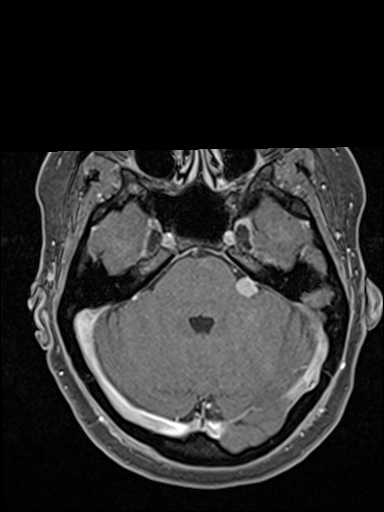
Routine MRI of the internal auditory meatuses and cerebellopontine angles, axial plane, 1.5 T, female patient. The patient's left is on the viewer's right.
Post-gadolinium T1-weighted image, slice 23/36 from the bottom; slice spacing 0.9 mm.
Findings:
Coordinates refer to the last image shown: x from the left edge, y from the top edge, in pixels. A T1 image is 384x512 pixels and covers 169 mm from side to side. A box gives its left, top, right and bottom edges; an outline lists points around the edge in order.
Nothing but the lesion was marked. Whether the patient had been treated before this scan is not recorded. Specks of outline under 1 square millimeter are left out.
Vestibular schwannoma on the left, box left=236, top=277, right=258, bottom=297. On this slice it is 11 mm along its longest axis and 9 mm across. The lesion enhances fairly homogeneously.
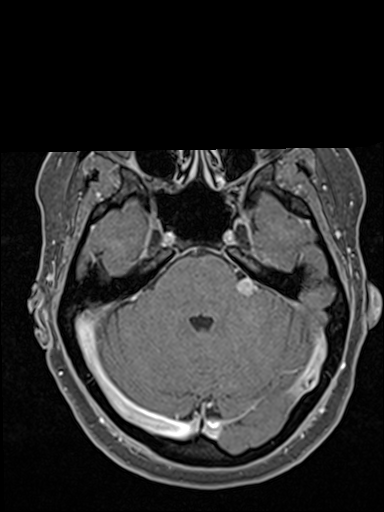
0.9 mm higher: slice 24/36.
Tumor: box left=236, top=278, right=257, bottom=297. On this slice it is 10 mm along its longest axis and 8.6 mm across. The lesion enhances.
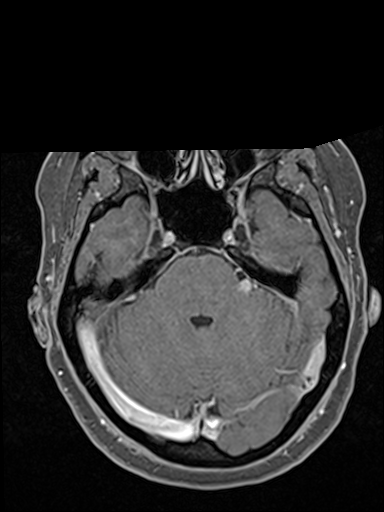
0.9 mm higher: slice 25/36.
Tumor: box left=239, top=279, right=252, bottom=291. On this slice it is 6.3 mm along its longest axis and 6 mm across.
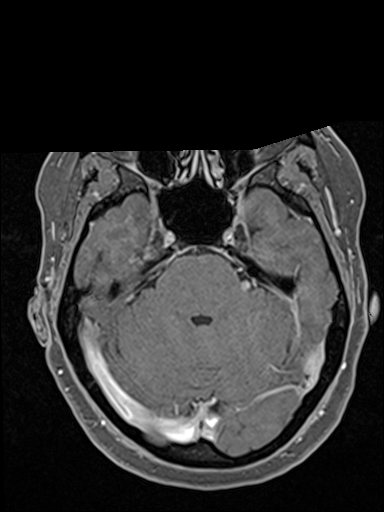
0.9 mm higher: slice 26/36.
Tumor: box left=242, top=281, right=251, bottom=291. On this slice it is 5 mm along its longest axis and 4.9 mm across. It is bright after contrast.
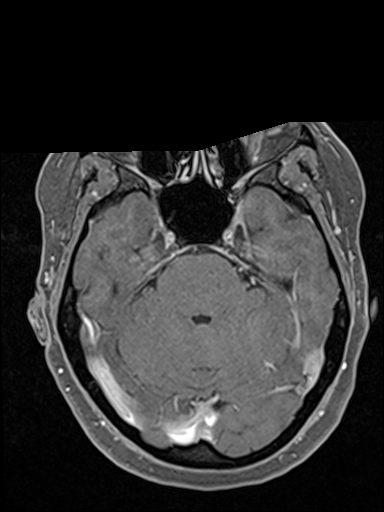
0.9 mm higher: slice 27/36.
Tumor: box left=245, top=282, right=250, bottom=288. On this slice it is 3.4 mm along its longest axis and 2.1 mm across. This slice clips the upper edge of the tumor.
Summary:
These levels pass through the upper part of a left vestibular schwannoma that spans 14 mm from bottom to top.